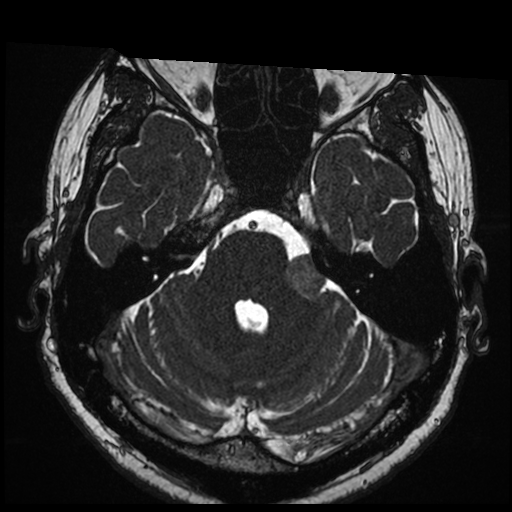
Routine MRI of the internal auditory meatuses and cerebellopontine angles, axial plane, 1.5 T, male patient. The patient's left is on the viewer's right.
High-resolution T2-weighted (FIESTA), slice 66 of 116 (counted upward, 0.5 mm apart).
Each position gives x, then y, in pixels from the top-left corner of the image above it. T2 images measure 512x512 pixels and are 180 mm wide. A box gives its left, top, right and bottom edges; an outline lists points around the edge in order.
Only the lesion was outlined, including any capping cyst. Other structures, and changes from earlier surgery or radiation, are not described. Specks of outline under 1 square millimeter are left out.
On the patient's left side there is an acoustic neuroma (vestibular schwannoma): box x1=285, y1=255, x2=326, y2=299. Longest in-plane diameter 16 mm, perpendicular width 13 mm. It is darker than the cerebrospinal fluid.
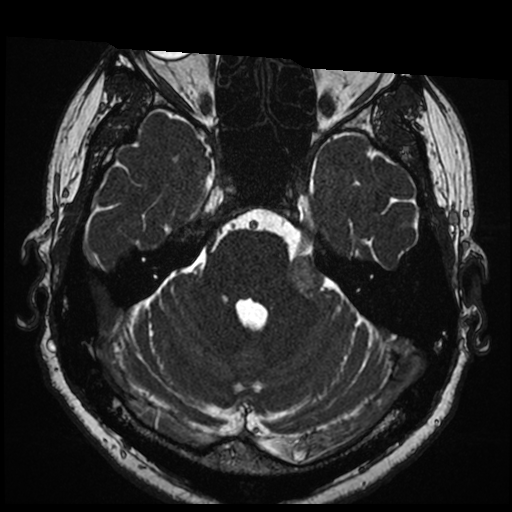
1 mm higher: slice 68/116.
Tumor: box x1=288, y1=255, x2=323, y2=297. Longest in-plane diameter 16 mm, perpendicular width 12 mm. It is darker than the cerebrospinal fluid.
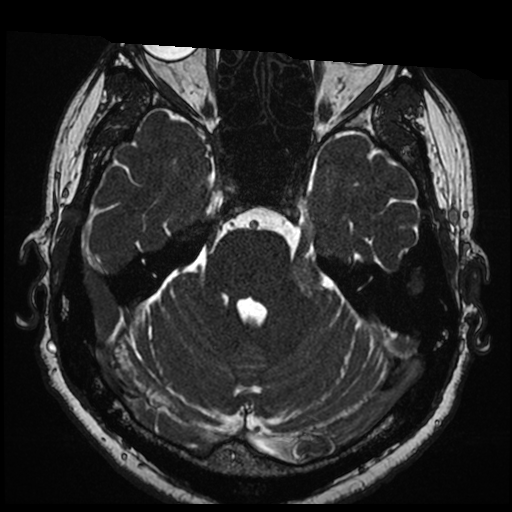
1 mm higher: slice 70/116.
Tumor: box x1=292, y1=257, x2=320, y2=288. Longest in-plane diameter 12 mm, perpendicular width 9.5 mm. It is darker than the cerebrospinal fluid.
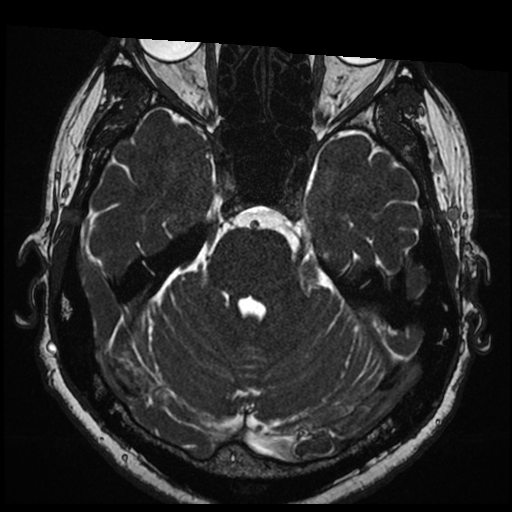
1 mm higher: slice 72/116.
Tumor: box x1=302, y1=262, x2=317, y2=282. Longest in-plane diameter 7.8 mm, perpendicular width 5.3 mm. The tumor's outline ends on this slice.
These levels pass through the upper part of the tumor, which is 18 mm tall in all.